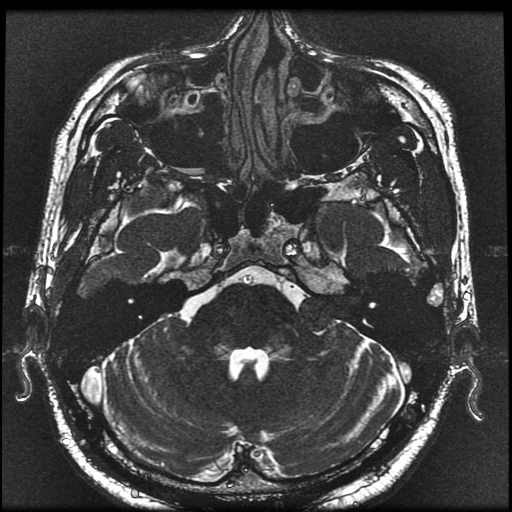
Axial 1.5 T MRI through the temporal bones and posterior fossa of a male patient; standard radiological display.
Heavily T2-weighted 3D FIESTA, slice 44 of 64 (counted upward, 0.5 mm apart).
Findings:
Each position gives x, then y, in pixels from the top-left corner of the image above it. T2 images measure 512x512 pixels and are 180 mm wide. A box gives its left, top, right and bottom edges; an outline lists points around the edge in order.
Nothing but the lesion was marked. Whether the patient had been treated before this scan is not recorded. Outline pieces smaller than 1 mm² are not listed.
There is a left-sided vestibular schwannoma, outline [360,296], [331,296], [328,298], [315,299], [306,298], [299,306], [299,312], [301,313], [303,321], [311,331], [323,331], [334,318], [348,316], [351,308], [360,302]. It measures 22 x 13 mm on this slice (longest diameter and the width at right angles to it). Its signal is lower than that of CSF on this sequence.
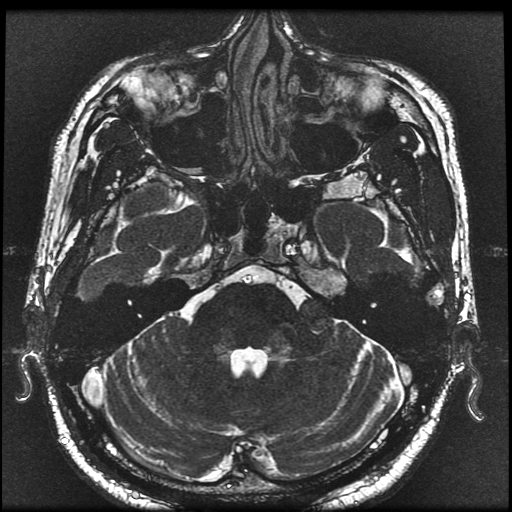
Slice 46 of 64, 1 mm higher.
Schwannoma, outline [304,301], [301,305], [301,314], [303,315], [305,321], [315,331], [323,331], [331,325], [332,320], [331,316], [325,310], [325,308], [318,301]. It measures 13 x 8.8 mm on this slice (longest diameter and the width at right angles to it). Its signal is lower than that of CSF on this sequence.
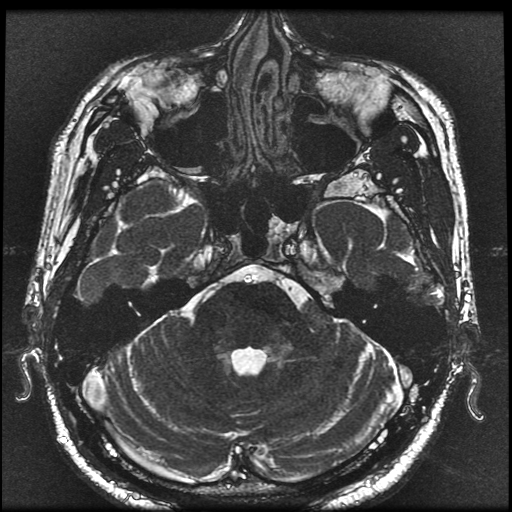
Slice 48 of 64, 1 mm higher.
Schwannoma, outline [304,302], [301,305], [301,314], [308,321], [308,325], [315,331], [321,331], [321,330], [327,328], [331,323], [330,316], [327,315], [323,310], [321,310], [312,301]. It measures 12 x 8.1 mm on this slice (longest diameter and the width at right angles to it). Compared with the bright fluid it appears gray.
Impression:
These levels pass through the upper part of the tumor, which is 12 mm tall in all.